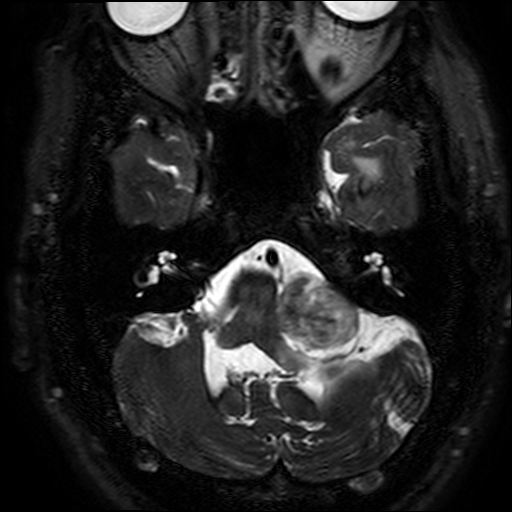
Routine MRI of the internal auditory meatuses and cerebellopontine angles, axial plane, 3 T, male patient. The patient's left is on the viewer's right. The plane is angled, so extents across slices are measured along the stack.
Thin-slice T2-weighted, slice 23 of 60 (counted upward, 0.8 mm apart).
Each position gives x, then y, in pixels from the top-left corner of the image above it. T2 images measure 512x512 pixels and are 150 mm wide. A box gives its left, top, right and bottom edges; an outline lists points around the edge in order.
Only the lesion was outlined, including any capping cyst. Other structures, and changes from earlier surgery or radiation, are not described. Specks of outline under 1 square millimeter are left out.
Left vestibular schwannoma (acoustic neuroma): outline [294, 277], [277, 296], [275, 319], [278, 329], [308, 351], [345, 348], [358, 334], [358, 315], [354, 307], [333, 287], [313, 278]. On this slice it is 26 mm along its longest axis and 20 mm across. Compared with the bright fluid it appears gray.
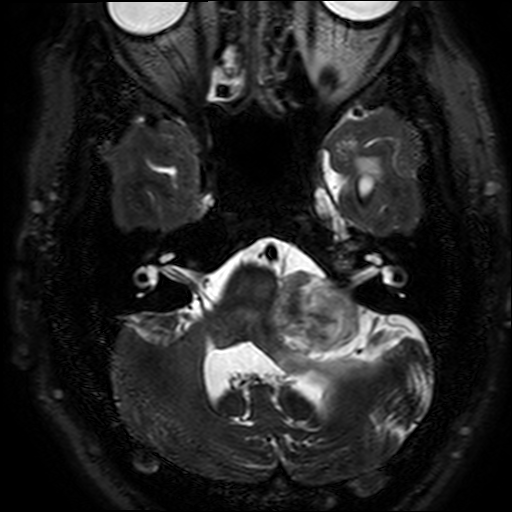
Slice 25 of 60.
Tumor: outline [279, 281], [270, 302], [268, 319], [276, 341], [294, 353], [334, 352], [359, 335], [351, 292], [353, 283], [349, 279], [338, 283], [296, 272]. On this slice it is 28 mm along its longest axis and 27 mm across. Its signal is lower than that of CSF on this sequence.
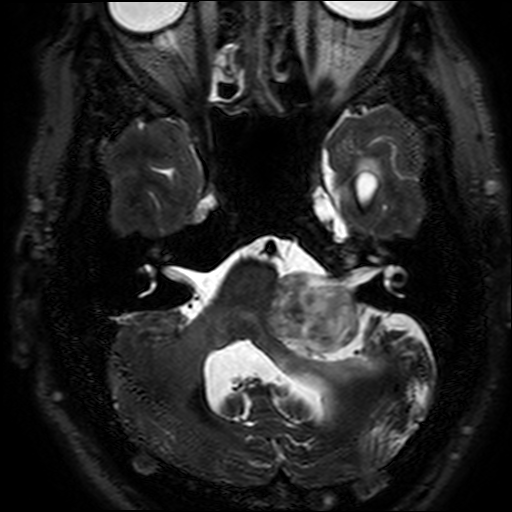
Slice 27 of 60.
Tumor: outline [277, 280], [266, 312], [266, 326], [294, 355], [311, 359], [349, 345], [360, 332], [360, 313], [345, 285], [351, 273], [329, 280], [312, 272], [297, 272]. On this slice it is 30 mm along its longest axis and 28 mm across. Its signal is lower than that of CSF on this sequence.
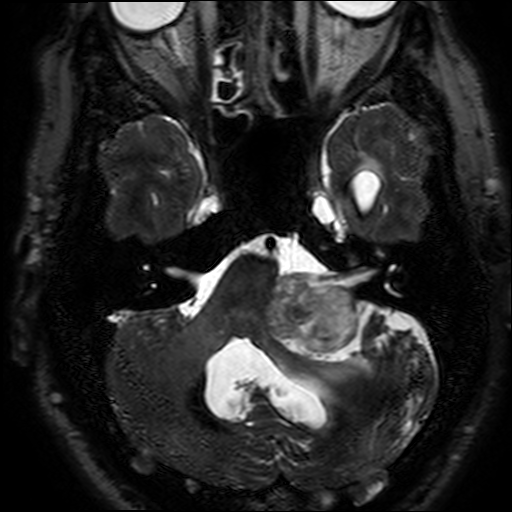
Slice 29 of 60.
Tumor: outline [368, 268], [335, 276], [288, 272], [277, 277], [264, 304], [264, 320], [272, 339], [304, 360], [325, 357], [349, 347], [356, 333], [353, 297], [344, 282], [353, 275], [364, 274]. On this slice it is 35 mm along its longest axis and 29 mm across.
The tumor is at its widest on slice 29: 35 x 29 mm. Over all slices it is 33 mm tall, with a volume of 12.0 cm³.